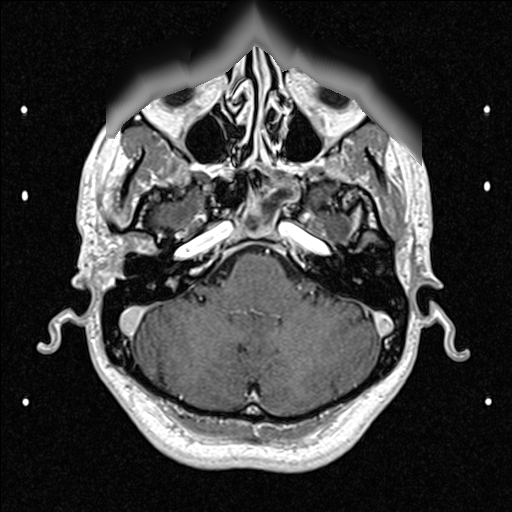
MRI through the posterior fossa, axial plane, 1.5 T. 46-year-old man; planning study for stereotactic radiosurgery. Anterior is up and the patient's left is on the viewer's right.
Slice 51 of 160, contrast-enhanced T1-weighted 3D gradient-echo (1 mm spacing, numbered from below).
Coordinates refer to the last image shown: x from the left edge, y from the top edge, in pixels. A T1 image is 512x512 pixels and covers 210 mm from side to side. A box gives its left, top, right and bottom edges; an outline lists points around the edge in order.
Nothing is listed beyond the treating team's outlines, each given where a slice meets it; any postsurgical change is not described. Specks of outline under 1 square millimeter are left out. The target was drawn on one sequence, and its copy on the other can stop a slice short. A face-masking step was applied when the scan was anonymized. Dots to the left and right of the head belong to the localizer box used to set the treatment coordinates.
Right cochlea: box x1=169, y1=263, x2=179, y2=272.
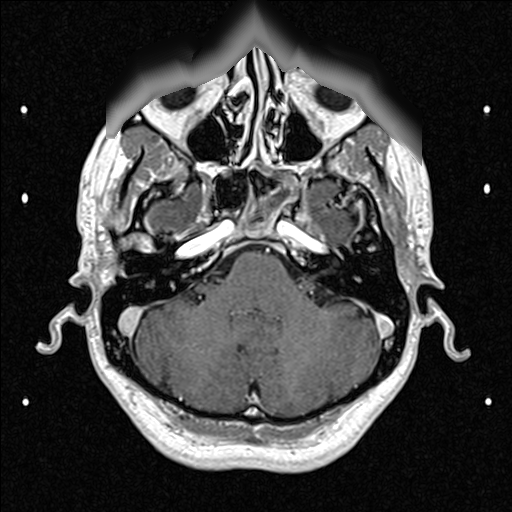
Next slice up, contrast-enhanced T1-weighted 3D gradient-echo (52 of 160).
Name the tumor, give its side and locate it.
There is a right-sided acoustic neuroma (vestibular schwannoma), box x1=182, y1=274, x2=187, y2=277. On this slice it is 1.9 mm along its longest axis and 1.4 mm across. This is the lowest slice with a tumor outline.
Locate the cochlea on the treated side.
Right cochlea: 2 parts, box x1=171, y1=262, x2=180, y2=272; box x1=169, y1=263, x2=174, y2=267.
These levels pass through the lower part of the tumor, which is 9 mm tall in all.
Over all slices, the tumor's outline comes within 1 mm of the cochlea's.